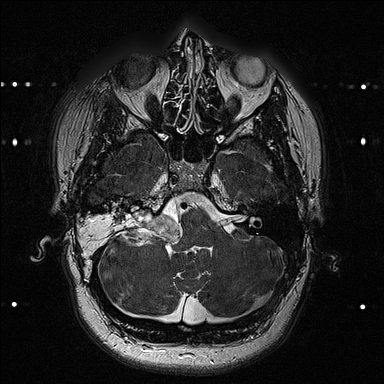
43-year-old female patient. Axial 1.5 T MRI through the skull base and posterior fossa, done to plan Gamma Knife treatment; right side of the patient on the left.
Thin-slice T2-weighted TSE, slice 22 of 40 (counted upward, 1.5 mm apart).
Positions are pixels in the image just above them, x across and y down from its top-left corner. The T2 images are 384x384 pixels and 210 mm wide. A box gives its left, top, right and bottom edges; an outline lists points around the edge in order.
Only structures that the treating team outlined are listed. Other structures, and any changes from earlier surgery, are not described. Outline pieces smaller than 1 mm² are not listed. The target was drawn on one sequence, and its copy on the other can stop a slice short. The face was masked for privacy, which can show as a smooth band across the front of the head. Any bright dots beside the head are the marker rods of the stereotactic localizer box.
Acoustic neuroma (vestibular schwannoma) on the right, outline [181, 235], [177, 241], [171, 243], [139, 224], [133, 216], [135, 212], [142, 210], [146, 210], [154, 215], [168, 214], [176, 218], [181, 229]. On this slice it is 28 mm along its longest axis and 14 mm across.
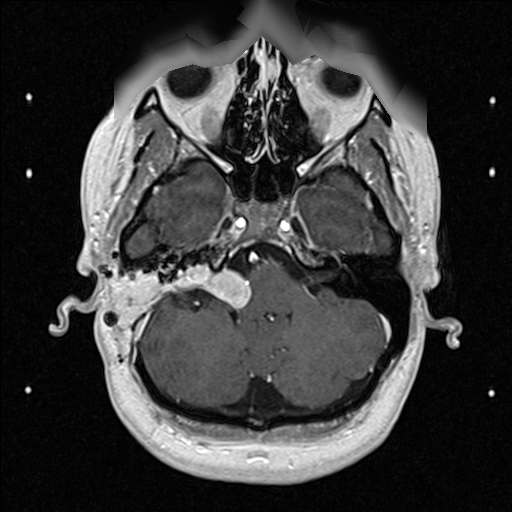
Contrast-enhanced T1-weighted image at about the same level (slice 37 of 120).
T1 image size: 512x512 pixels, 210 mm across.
Schwannoma, outline [188, 268], [198, 265], [209, 268], [218, 273], [232, 271], [244, 278], [250, 290], [250, 300], [245, 307], [236, 308], [211, 295], [202, 285], [193, 283], [186, 273]. On this slice it is 29 mm along its longest axis and 13 mm across. Enhancement is strong and mostly uniform.
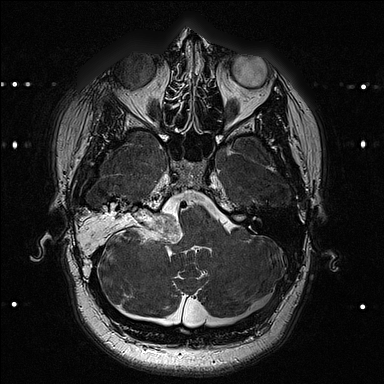
Slice 23 of 40, thin-slice T2-weighted TSE.
Schwannoma, outline [181, 234], [178, 241], [172, 242], [153, 230], [147, 228], [138, 222], [133, 216], [141, 209], [147, 209], [154, 214], [164, 212], [175, 215], [179, 222]. On this slice it is 28 mm along its longest axis and 15 mm across.
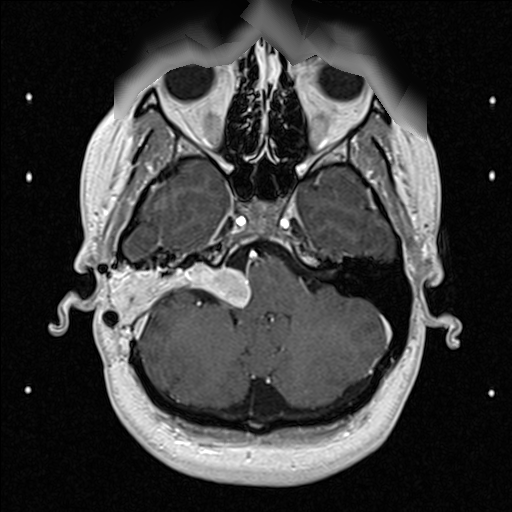
Contrast-enhanced T1-weighted image at about the same level (slice 38 of 120).
Schwannoma, outline [250, 296], [246, 305], [240, 308], [213, 291], [203, 288], [189, 280], [187, 273], [197, 263], [205, 264], [215, 271], [227, 268], [242, 271]. On this slice it is 28 mm along its longest axis and 14 mm across. It enhances strongly and fairly evenly.
These levels pass through the middle part of a right acoustic neuroma (vestibular schwannoma) that spans 24 mm from bottom to top.